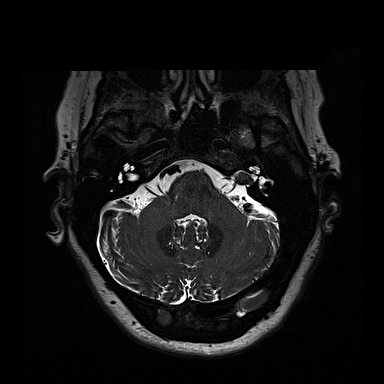
Routine clinical MRI of the inner ear region (axial, 3 T), woman; right side of the patient on the left.
Heavily T2-weighted image, slice 33/64 from the bottom; slice spacing 0.5 mm.
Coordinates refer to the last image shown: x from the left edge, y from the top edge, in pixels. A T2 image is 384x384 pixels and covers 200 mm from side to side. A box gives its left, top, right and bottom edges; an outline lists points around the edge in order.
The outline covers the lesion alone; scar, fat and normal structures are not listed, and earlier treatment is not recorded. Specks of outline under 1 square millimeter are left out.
Left vestibular schwannoma: box left=235, top=172, right=253, bottom=185. Longest in-plane diameter 10 mm, perpendicular width 7.4 mm. Its signal is lower than that of CSF on this sequence.
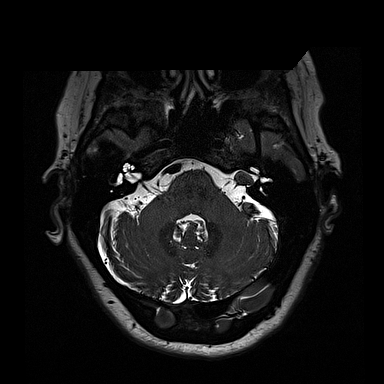
Slice 35 of 64.
Tumor: box left=234, top=171, right=254, bottom=186. Longest in-plane diameter 11 mm, perpendicular width 8.2 mm. Compared with the bright fluid it appears gray.
These levels pass through the middle part of a left vestibular schwannoma that spans 7 mm from bottom to top.